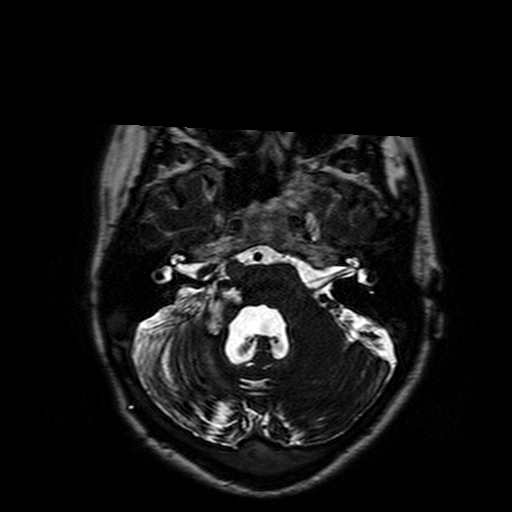
Axial MRI of the internal auditory canals at 1.5 T in a female patient, from routine clinical care. The patient's right is on the left of the image.
Slice 41 of 77, T2-weighted 3D DRIVE (0.7 mm spacing, numbered from below).
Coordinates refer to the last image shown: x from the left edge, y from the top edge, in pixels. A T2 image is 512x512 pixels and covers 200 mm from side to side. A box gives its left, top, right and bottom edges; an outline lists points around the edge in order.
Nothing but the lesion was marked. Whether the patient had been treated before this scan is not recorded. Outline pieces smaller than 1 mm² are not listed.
Right vestibular schwannoma (acoustic neuroma): outline [238, 261], [223, 260], [208, 268], [202, 267], [199, 272], [200, 278], [213, 272], [219, 273], [219, 280], [207, 286], [207, 294], [211, 297], [207, 330], [211, 335], [221, 332], [226, 304], [243, 304], [243, 296], [237, 288], [247, 270]. It measures 31 x 20 mm on this slice (longest diameter and the width at right angles to it). Its signal is lower than that of CSF on this sequence.
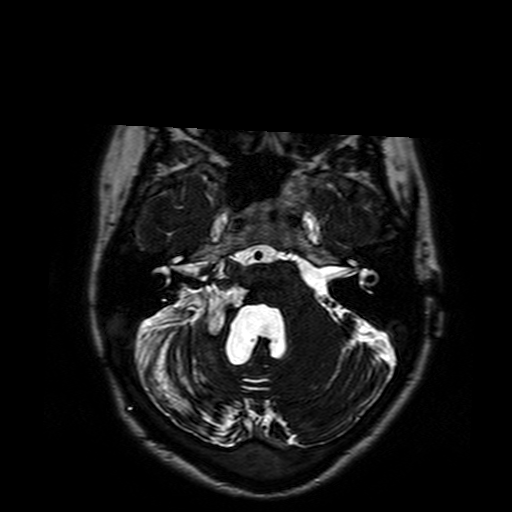
Slice 43 of 77, 1.4 mm higher.
The tumor on this image: outline [227, 258], [201, 269], [201, 275], [215, 273], [215, 283], [209, 291], [208, 332], [212, 336], [217, 336], [226, 325], [227, 307], [241, 306], [249, 293], [239, 285], [242, 274], [239, 263]. It measures 31 x 20 mm on this slice (longest diameter and the width at right angles to it).
These levels pass through the lower part of a right vestibular schwannoma (acoustic neuroma) that spans 13 mm from bottom to top.